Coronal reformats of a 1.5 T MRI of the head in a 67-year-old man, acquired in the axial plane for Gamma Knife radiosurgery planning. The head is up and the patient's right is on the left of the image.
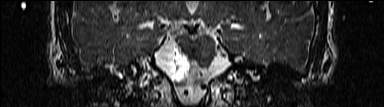
Thin-slice T2-weighted TSE, coronal plane 1 of 3, front to back.
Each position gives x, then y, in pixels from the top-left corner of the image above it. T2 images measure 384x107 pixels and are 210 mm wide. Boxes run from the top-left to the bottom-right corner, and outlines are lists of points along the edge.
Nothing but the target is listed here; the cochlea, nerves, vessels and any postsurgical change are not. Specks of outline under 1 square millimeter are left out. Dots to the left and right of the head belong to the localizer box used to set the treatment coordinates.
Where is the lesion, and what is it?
Vestibular schwannoma (acoustic neuroma) on the right, box (x1=154 y1=45 x2=190 y2=83). Transverse 20 mm, craniocaudal 21 mm in this plane.
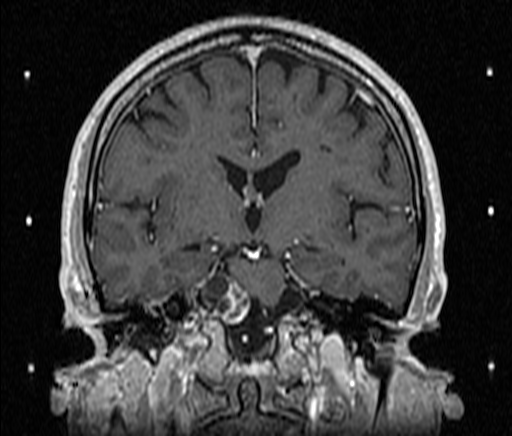
Post-gadolinium T1-weighted, same coronal plane.
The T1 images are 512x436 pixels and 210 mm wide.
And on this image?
Tumor: box (x1=203 y1=274 x2=250 y2=324). Transverse 19 mm, craniocaudal 21 mm in this plane. A large part of the lesion stays dark after contrast.
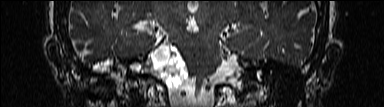
Thin-slice T2-weighted TSE, coronal plane 2 of 3, front to back.
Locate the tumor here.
Tumor: box (x1=140 y1=44 x2=190 y2=88). Transverse 27 mm, craniocaudal 24 mm in this plane.
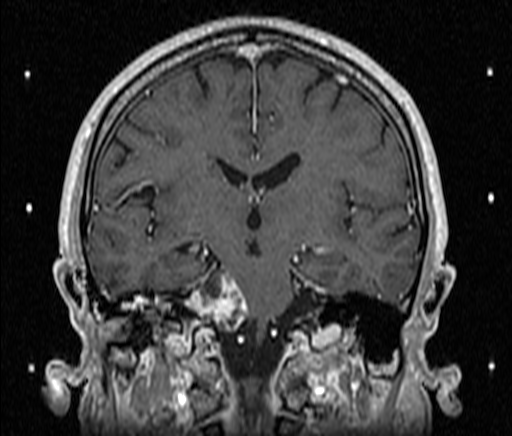
Post-gadolinium T1-weighted, same coronal plane.
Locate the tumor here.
Tumor: box (x1=184 y1=273 x2=250 y2=331). Transverse 27 mm, craniocaudal 24 mm in this plane.
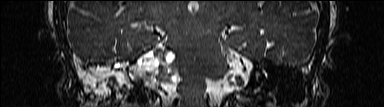
Thin-slice T2-weighted TSE, coronal plane 3 of 3, front to back.
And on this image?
Tumor: box (x1=155 y1=50 x2=180 y2=83). Transverse 14 mm, craniocaudal 18 mm in this plane.
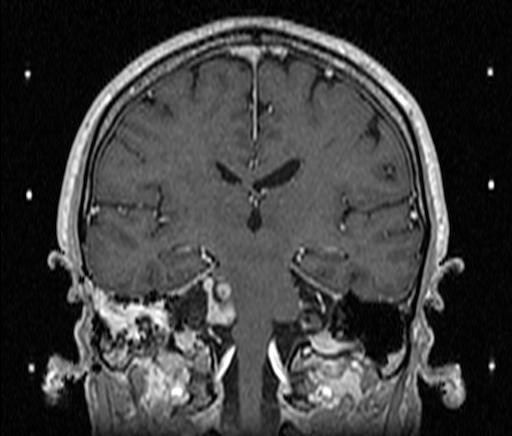
Post-gadolinium T1-weighted, same coronal plane.
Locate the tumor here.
Tumor: box (x1=203 y1=280 x2=236 y2=324). Transverse 14 mm, craniocaudal 18 mm in this plane. The lesion enhances.
From the outlines on all axial T1 slices, the tumor spans 28 mm from side to side, 22 mm from front to back and 24 mm from bottom to top; its volume is 4.8 cm³.